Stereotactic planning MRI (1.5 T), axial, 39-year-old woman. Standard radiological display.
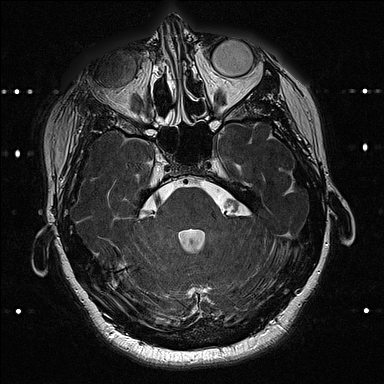
Slice 24 of 40, thin-slice T2-weighted TSE (1.5 mm spacing, numbered from below).
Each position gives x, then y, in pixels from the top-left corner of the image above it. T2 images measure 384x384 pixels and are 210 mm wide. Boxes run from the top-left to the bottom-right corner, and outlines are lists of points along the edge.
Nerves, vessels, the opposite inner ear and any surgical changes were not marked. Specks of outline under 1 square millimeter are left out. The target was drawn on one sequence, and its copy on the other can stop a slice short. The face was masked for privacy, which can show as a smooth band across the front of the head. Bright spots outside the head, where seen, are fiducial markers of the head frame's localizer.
Vestibular schwannoma on the left, outline (239, 203), (238, 211), (234, 215), (227, 213), (224, 209), (224, 204), (229, 197), (233, 198). It measures 9.8 x 8.9 mm on this slice (longest diameter and the width at right angles to it).
This level passes through the upper part of a left vestibular schwannoma that spans 16 mm from bottom to top.